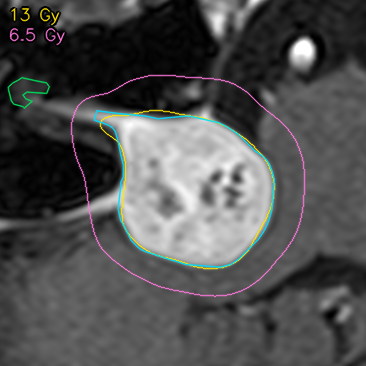
Radiosurgery plan review: outlines and dose lines on magnified axial MRI, field 50 mm wide, radiological orientation. 33-year-old male patient.
Contrast-enhanced T1-weighted, largest cross-section of the target.
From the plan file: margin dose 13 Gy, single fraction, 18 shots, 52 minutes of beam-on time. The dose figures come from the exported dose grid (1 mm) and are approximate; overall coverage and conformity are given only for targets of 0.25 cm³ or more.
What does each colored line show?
Cyan: the target, a right vestibular schwannoma. Yellow: the 13 Gy prescription isodose line. Pink: the 6.5 Gy line, half the prescription. The green line outlines the right cochlea. The prescription line covers about 98% of the target on this slice. The cochlea lies outside the 6.5 Gy line on this slice.
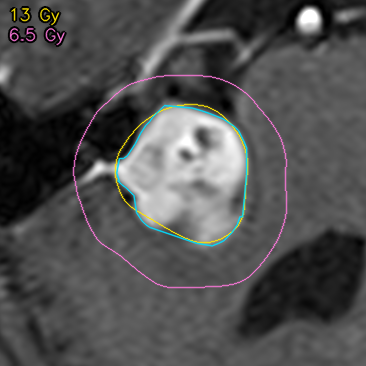
Contrast-enhanced T1-weighted, upper part of the target.
The prescription line covers about 97% of the target on this slice.
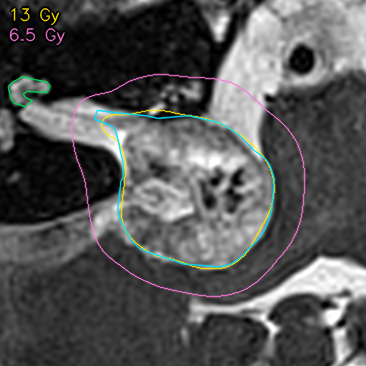
Cochlear level, T2-weighted 3D turbo spin-echo.
The prescription line covers about 98% of the target on this slice. The cochlea lies outside the 6.5 Gy line on this slice.
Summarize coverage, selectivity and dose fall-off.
The 13 Gy line is the 50% isodose (maximum about 26 Gy). It encloses 4.9 cm³ and covers about 96% of the 4.8 cm³ target, with selectivity near 0.94, a Paddick index near 0.90 and a gradient index near 2.6.
Over all its slices, the cochlea receives a mean dose of about 2.5 Gy and a maximum of about 3.3 Gy.